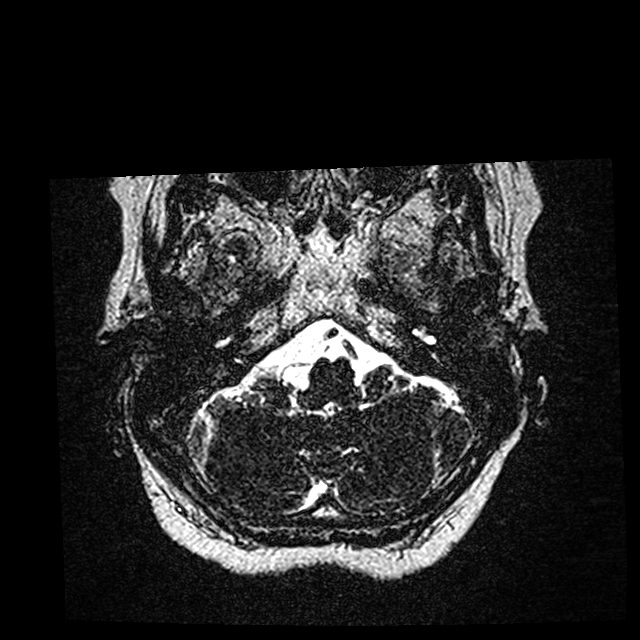
Routine clinical MRI of the inner ear region (axial, 1.5 T), woman; right side of the patient on the left.
Slice 30 of 72, T2-weighted 3D SPACE (0.6 mm spacing, numbered from below).
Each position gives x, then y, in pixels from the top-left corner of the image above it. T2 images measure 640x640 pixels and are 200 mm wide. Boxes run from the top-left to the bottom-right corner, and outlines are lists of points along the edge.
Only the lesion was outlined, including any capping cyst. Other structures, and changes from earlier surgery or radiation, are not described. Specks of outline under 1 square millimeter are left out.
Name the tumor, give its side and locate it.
There is a right-sided vestibular schwannoma (acoustic neuroma), box {"left": 255, "top": 364, "right": 280, "bottom": 380}. It measures 8.3 x 5.9 mm on this slice (longest diameter and the width at right angles to it). It is darker than the cerebrospinal fluid. The tumor's outline begins on this slice and continues upward.
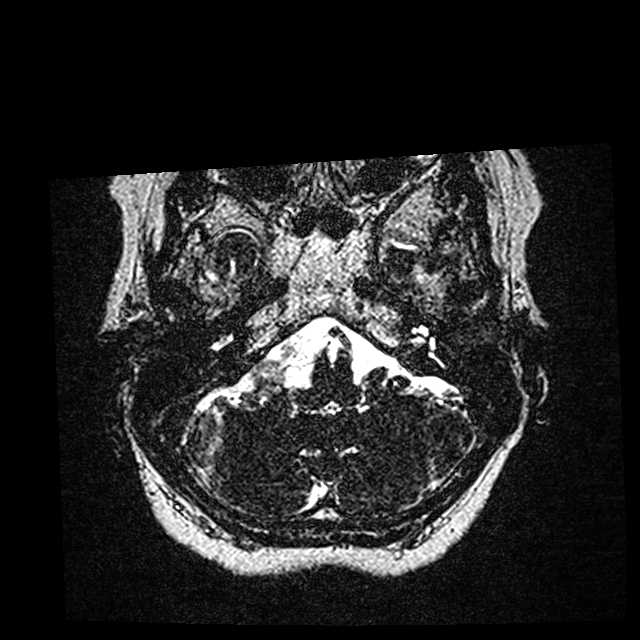
Slice 32 of 72.
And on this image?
The tumor on this image: 2 parts, box {"left": 253, "top": 361, "right": 284, "bottom": 386}; box {"left": 283, "top": 342, "right": 297, "bottom": 355}.
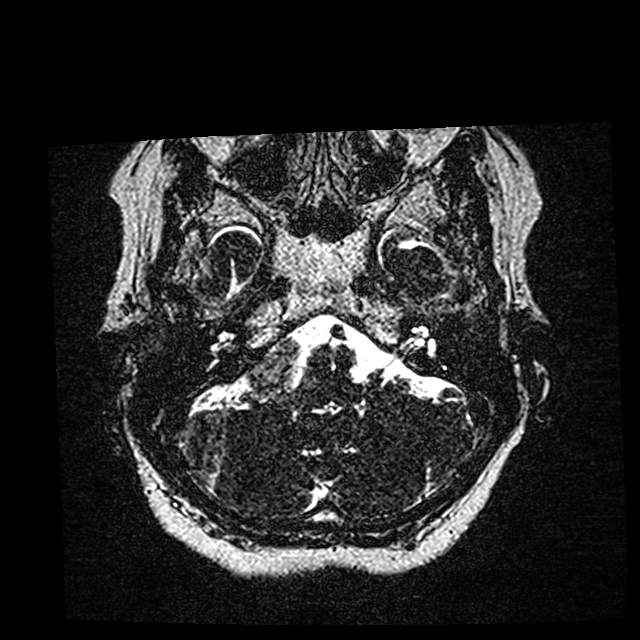
Slice 34 of 72.
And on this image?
The tumor on this image: box {"left": 249, "top": 340, "right": 297, "bottom": 395}. It measures 20 x 12 mm on this slice (longest diameter and the width at right angles to it).
These levels pass through the lower part of the tumor, which is 20 mm tall in all.